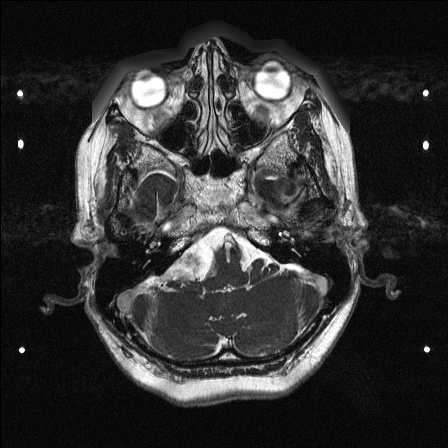
Axial MRI of the head at 1.5 T in a 75-year-old woman, acquired for Gamma Knife radiosurgery planning. The patient's right is on the left of the image.
High-resolution T2-weighted (CISS) image, slice 26/80 from the bottom; slice spacing 1.5 mm.
FINDINGS:
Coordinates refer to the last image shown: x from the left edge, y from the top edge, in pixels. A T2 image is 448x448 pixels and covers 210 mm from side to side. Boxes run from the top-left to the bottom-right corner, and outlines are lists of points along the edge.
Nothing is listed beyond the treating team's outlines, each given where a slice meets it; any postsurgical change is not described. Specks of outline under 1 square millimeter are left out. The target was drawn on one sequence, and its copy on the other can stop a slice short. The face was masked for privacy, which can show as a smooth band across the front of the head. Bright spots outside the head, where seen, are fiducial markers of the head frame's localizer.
There is a right-sided vestibular schwannoma, box {"left": 172, "top": 245, "right": 206, "bottom": 280}. It measures 19 x 13 mm on this slice (longest diameter and the width at right angles to it).
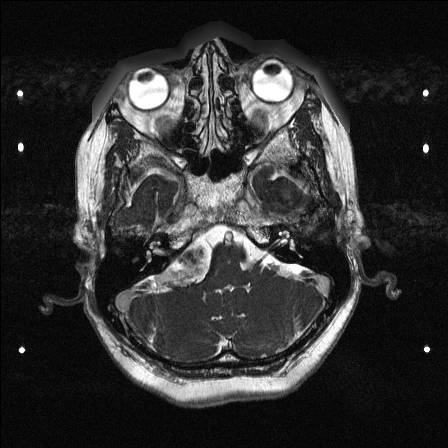
High-resolution T2-weighted (CISS), one slice higher (27/80).
Tumor: box {"left": 167, "top": 241, "right": 210, "bottom": 284}. It measures 22 x 17 mm on this slice (longest diameter and the width at right angles to it).
IMPRESSION:
These levels pass through the lower part of a right vestibular schwannoma that spans 22 mm from bottom to top.